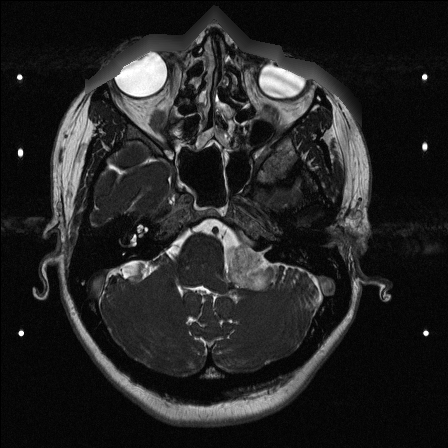
Axial MRI of the head at 1.5 T in a 48-year-old female patient, acquired for Gamma Knife radiosurgery planning. The patient's right is on the left of the image.
High-resolution T2-weighted (CISS), slice 36 of 80 (counted upward, 1.5 mm apart).
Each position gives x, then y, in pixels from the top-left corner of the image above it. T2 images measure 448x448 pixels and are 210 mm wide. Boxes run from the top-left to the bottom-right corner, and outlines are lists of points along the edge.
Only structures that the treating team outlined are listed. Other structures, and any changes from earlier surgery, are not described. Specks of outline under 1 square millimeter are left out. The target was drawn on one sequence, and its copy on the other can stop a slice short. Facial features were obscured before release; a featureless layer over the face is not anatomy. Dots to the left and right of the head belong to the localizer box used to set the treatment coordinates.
Vestibular schwannoma on the left, outline [264,288], [261,290], [231,282], [228,277], [227,262], [230,253], [233,250], [244,247], [256,253], [262,262], [266,275]. On this slice it is 23 mm along its longest axis and 18 mm across. Compared with the bright fluid it appears gray.
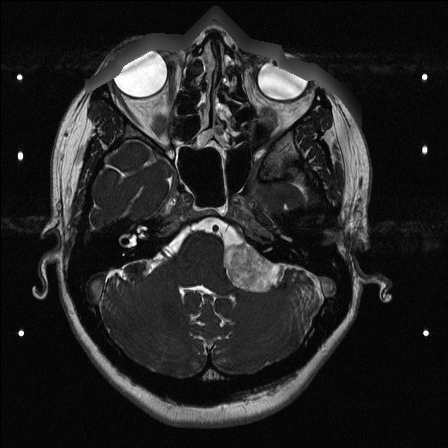
High-resolution T2-weighted (CISS), one slice higher (37/80).
The tumor on this image: outline [269,290], [266,292], [255,291], [231,282], [227,277], [225,257], [228,250], [235,245], [245,244], [254,248], [266,261], [269,268]. On this slice it is 27 mm along its longest axis and 19 mm across.
The left cochlea: box {"left": 281, "top": 235, "right": 291, "bottom": 242}.
These levels pass through the lower part of the tumor, which is 26 mm tall in all.
At their closest over all slices, the outlines of the tumor and the cochlea are 6.2 mm apart.